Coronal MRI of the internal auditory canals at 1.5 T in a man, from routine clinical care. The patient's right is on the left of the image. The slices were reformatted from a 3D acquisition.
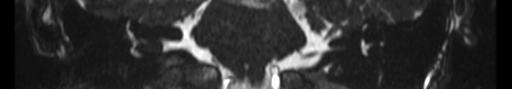
Slice 80 of 129, thin-slice T2-weighted (1.4 mm spacing, numbered from anterior to posterior).
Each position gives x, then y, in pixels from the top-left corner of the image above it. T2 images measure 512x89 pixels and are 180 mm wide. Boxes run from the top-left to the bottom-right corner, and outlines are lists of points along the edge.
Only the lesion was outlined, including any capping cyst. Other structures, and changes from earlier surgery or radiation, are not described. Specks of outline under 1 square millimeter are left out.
Vestibular schwannoma on the right, box left=142, top=40, right=163, bottom=52. Longest in-plane diameter 7.6 mm, perpendicular width 5.4 mm. Compared with the bright fluid it appears gray.
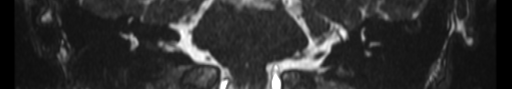
1.4 mm further back: slice 81/129.
Schwannoma, box left=144, top=41, right=163, bottom=52. Longest in-plane diameter 6.9 mm, perpendicular width 4.5 mm.
These levels pass through the middle part of the tumor, which measures 7 mm from front to back in all.